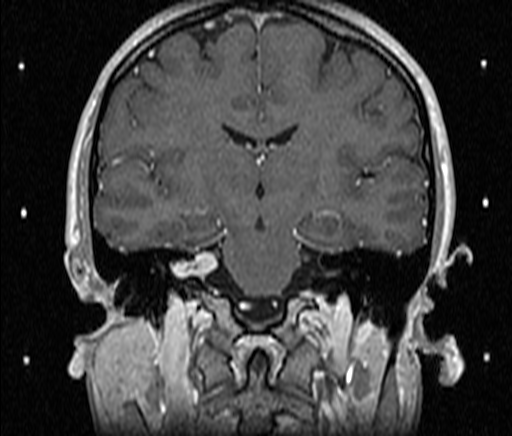
Coronal reformats of a 1.5 T MRI of the head in a 39-year-old female patient, acquired in the axial plane for Gamma Knife radiosurgery planning. The head is up and the patient's right is on the left of the image.
Contrast-enhanced T1-weighted 3D gradient-echo, coronal plane 1 of 3, front to back.
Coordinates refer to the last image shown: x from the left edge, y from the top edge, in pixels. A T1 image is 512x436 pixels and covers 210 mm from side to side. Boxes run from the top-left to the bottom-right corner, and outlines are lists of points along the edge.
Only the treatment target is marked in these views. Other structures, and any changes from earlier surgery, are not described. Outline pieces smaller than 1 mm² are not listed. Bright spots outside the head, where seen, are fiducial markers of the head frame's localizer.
Vestibular schwannoma on the right, box left=171, top=251, right=218, bottom=278. Transverse 19 mm, craniocaudal 11 mm in this plane. It enhances and is brighter than brain.
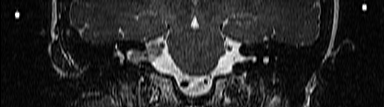
Thin-slice T2-weighted TSE, same coronal plane.
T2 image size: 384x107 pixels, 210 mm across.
The tumor on this image: box left=128, top=43, right=163, bottom=63. Transverse 19 mm, craniocaudal 11 mm in this plane. Compared with the bright fluid it appears gray.
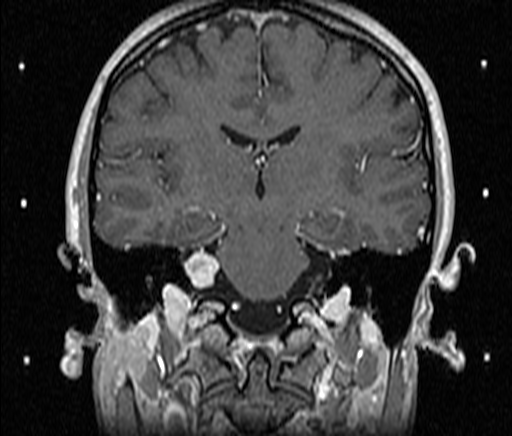
Contrast-enhanced T1-weighted 3D gradient-echo, coronal plane 2 of 3, front to back.
The tumor on this image: box left=185, top=251, right=219, bottom=288. Transverse 14 mm, craniocaudal 15 mm in this plane.
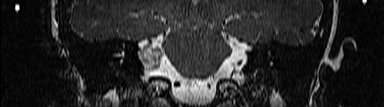
Thin-slice T2-weighted TSE, same coronal plane.
The tumor on this image: box left=139, top=43, right=164, bottom=71. Transverse 14 mm, craniocaudal 15 mm in this plane.
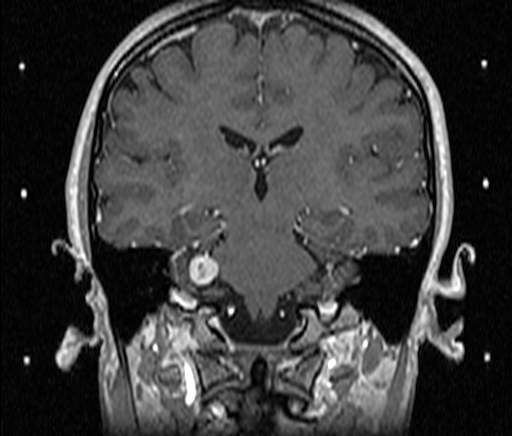
Contrast-enhanced T1-weighted 3D gradient-echo, coronal plane 3 of 3, front to back.
The tumor on this image: box left=189, top=255, right=219, bottom=285. Transverse 12 mm, craniocaudal 12 mm in this plane. It enhances and is brighter than brain.
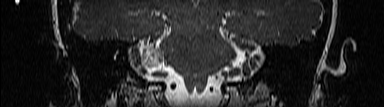
Thin-slice T2-weighted TSE, same coronal plane.
The tumor on this image: box left=142, top=47, right=164, bottom=69. Transverse 12 mm, craniocaudal 12 mm in this plane.
From the outlines on all axial T1 slices, the tumor spans 20 mm from side to side, 16 mm from front to back and 15 mm from bottom to top; its volume is 1.7 cm³.